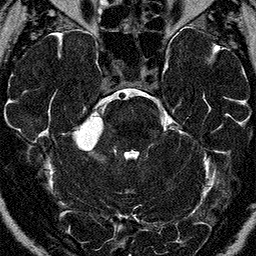
Routine MRI of the internal auditory meatuses and cerebellopontine angles, axial plane, 1 T, man. The patient's left is on the viewer's right.
Slice 31 of 40, thin-slice T2-weighted (0.8 mm spacing, numbered from below).
FINDINGS:
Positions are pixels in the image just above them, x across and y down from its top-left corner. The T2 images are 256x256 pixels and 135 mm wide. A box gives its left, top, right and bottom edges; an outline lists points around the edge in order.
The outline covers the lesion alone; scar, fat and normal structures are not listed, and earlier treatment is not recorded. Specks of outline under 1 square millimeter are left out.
There is a right-sided vestibular schwannoma, box [73, 110, 103, 151]. On this slice it is 23 mm along its longest axis and 15 mm across.
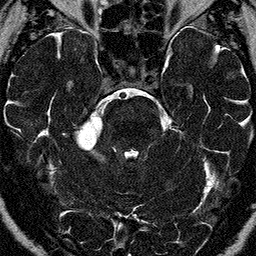
Slice 32 of 40.
Tumor: box [75, 112, 103, 151]. On this slice it is 21 mm along its longest axis and 13 mm across.
Summary:
These levels pass through the upper part of the tumor, which is 28 mm tall in all.